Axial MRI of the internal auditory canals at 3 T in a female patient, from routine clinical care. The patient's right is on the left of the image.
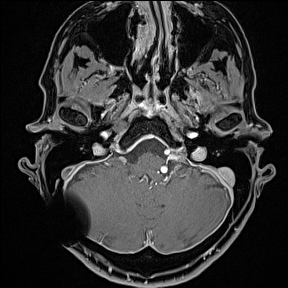
Contrast-enhanced T1-weighted, slice 12 of 44 (counted upward, 1 mm apart).
FINDINGS:
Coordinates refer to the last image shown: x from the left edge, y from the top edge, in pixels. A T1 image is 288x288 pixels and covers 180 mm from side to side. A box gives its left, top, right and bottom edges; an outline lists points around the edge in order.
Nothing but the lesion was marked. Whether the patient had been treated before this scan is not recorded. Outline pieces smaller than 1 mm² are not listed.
There is a left-sided acoustic neuroma (vestibular schwannoma), box (x1=168 y1=153 x2=185 y2=162). Longest in-plane diameter 11 mm, perpendicular width 6.7 mm. The lesion enhances. The tumor's outline begins on this slice and continues upward.
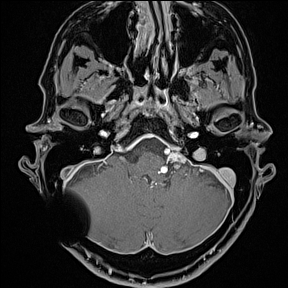
Slice 13 of 44, 1 mm higher.
Schwannoma, box (x1=167 y1=151 x2=187 y2=165). Longest in-plane diameter 13 mm, perpendicular width 8.7 mm. It enhances and is brighter than brain.
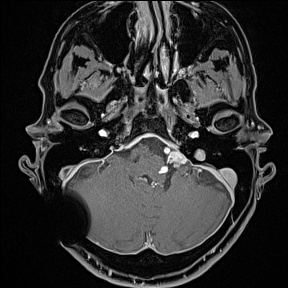
Slice 14 of 44, 1 mm higher.
Schwannoma, box (x1=168 y1=151 x2=188 y2=165). Longest in-plane diameter 13 mm, perpendicular width 9.9 mm.
IMPRESSION:
These levels pass through the lower part of the tumor, which is 24 mm tall in all.